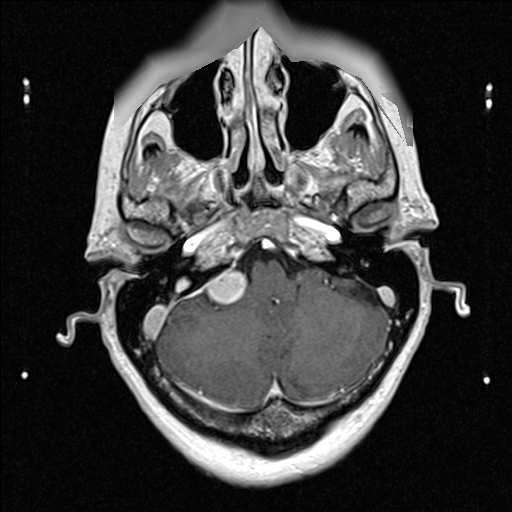
Stereotactic planning MRI (1.5 T), axial, 61-year-old female patient. Standard radiological display.
Slice 29 of 120, contrast-enhanced T1-weighted 3D gradient-echo (1.5 mm spacing, numbered from below).
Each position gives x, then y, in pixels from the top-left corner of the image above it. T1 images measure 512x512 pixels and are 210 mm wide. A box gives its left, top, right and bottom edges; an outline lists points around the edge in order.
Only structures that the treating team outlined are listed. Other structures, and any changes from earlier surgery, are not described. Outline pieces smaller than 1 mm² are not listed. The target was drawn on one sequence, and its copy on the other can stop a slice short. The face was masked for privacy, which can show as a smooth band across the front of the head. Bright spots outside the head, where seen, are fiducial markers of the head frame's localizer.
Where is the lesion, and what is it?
There is a right-sided vestibular schwannoma, box (x1=207 y1=271 x2=246 y2=304). It measures 16 x 13 mm on this slice (longest diameter and the width at right angles to it). It enhances strongly and fairly evenly.
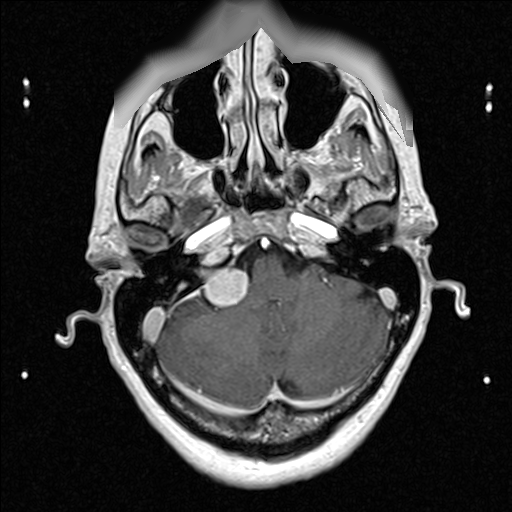
Slice 30 of 120, contrast-enhanced T1-weighted 3D gradient-echo.
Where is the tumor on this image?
Tumor: box (x1=205 y1=268 x2=248 y2=306). It measures 19 x 16 mm on this slice (longest diameter and the width at right angles to it).
These levels pass through the lower part of a right vestibular schwannoma that spans 20 mm from bottom to top.